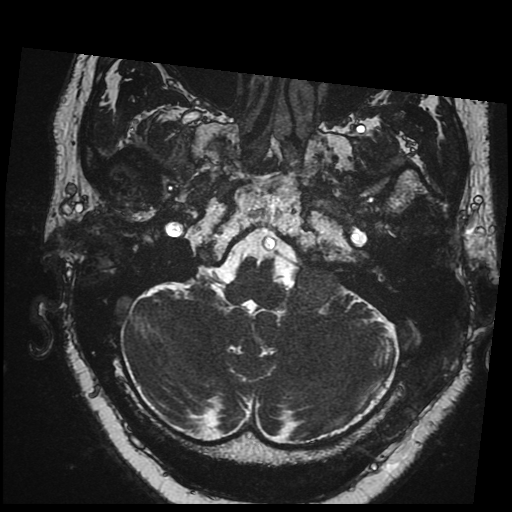
Routine MRI of the internal auditory meatuses and cerebellopontine angles, axial plane, 1.5 T, man. The patient's left is on the viewer's right.
FIESTA, slice 18 of 64 (counted upward, 0.5 mm apart).
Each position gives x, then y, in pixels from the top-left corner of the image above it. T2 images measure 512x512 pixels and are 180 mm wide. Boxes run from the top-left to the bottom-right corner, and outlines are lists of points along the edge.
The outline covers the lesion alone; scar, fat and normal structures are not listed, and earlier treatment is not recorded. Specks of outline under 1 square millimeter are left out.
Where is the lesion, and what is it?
Left vestibular schwannoma: outline (338 276), (332 272), (318 268), (300 268), (296 273), (296 284), (288 297), (290 312), (294 314), (306 313), (323 305), (338 291), (340 285). On this slice it is 21 mm along its longest axis and 15 mm across. Compared with the bright fluid it appears gray.
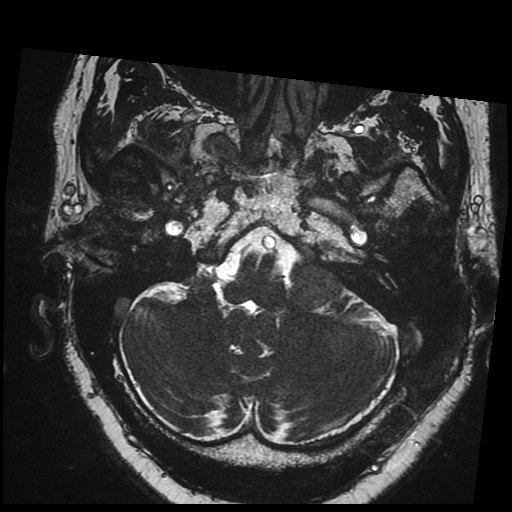
Slice 20 of 64.
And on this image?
Tumor: outline (293 266), (293 283), (288 291), (288 303), (293 310), (309 312), (340 296), (342 283), (333 274), (326 272), (313 263), (297 263). On this slice it is 20 mm along its longest axis and 18 mm across.
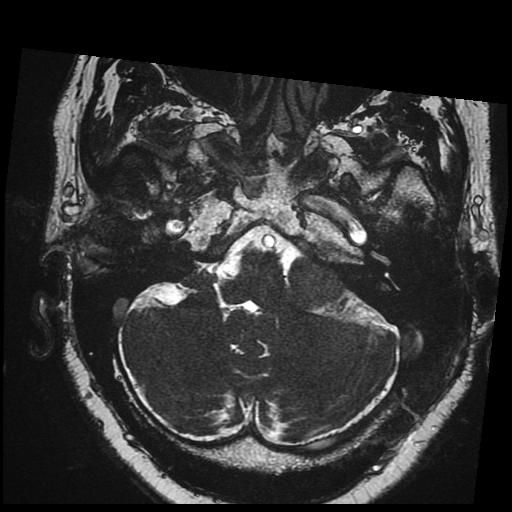
Slice 22 of 64.
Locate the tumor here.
Tumor: outline (293 261), (289 272), (289 287), (284 291), (284 301), (288 308), (301 310), (321 307), (334 302), (343 293), (343 282), (332 270), (312 262), (307 257), (297 257). On this slice it is 22 mm along its longest axis and 19 mm across. Its signal is lower than that of CSF on this sequence.
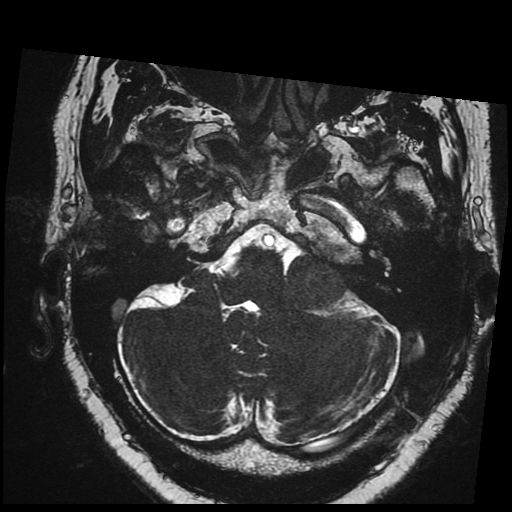
Slice 24 of 64.
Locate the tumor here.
Tumor: outline (281 304), (283 307), (306 310), (328 307), (343 296), (349 285), (361 281), (362 277), (337 270), (314 256), (302 255), (292 262), (284 279). On this slice it is 30 mm along its longest axis and 20 mm across. It is darker than the cerebrospinal fluid.
These levels pass through the lower part of a left vestibular schwannoma that spans 26 mm from bottom to top.